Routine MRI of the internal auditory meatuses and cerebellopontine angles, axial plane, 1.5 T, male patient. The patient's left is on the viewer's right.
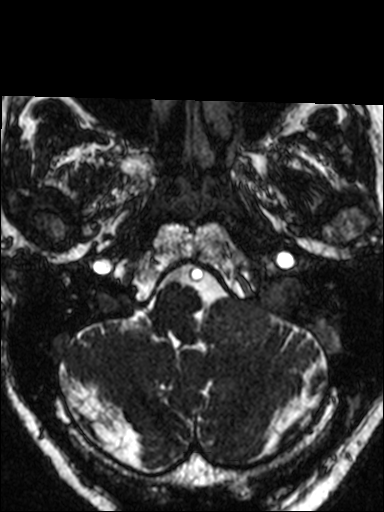
Slice 32 of 88, heavily T2-weighted 3D CISS (0.7 mm spacing, numbered from below).
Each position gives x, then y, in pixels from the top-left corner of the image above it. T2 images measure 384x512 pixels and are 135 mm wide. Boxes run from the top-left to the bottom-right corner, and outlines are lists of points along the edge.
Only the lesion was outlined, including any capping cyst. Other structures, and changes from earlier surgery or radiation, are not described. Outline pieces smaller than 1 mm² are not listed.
Vestibular schwannoma on the left, box [204, 298, 270, 346]. Longest in-plane diameter 24 mm, perpendicular width 18 mm. Its signal is lower than that of CSF on this sequence.
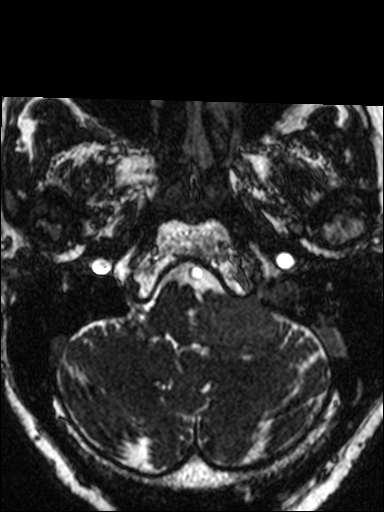
1.4 mm higher: slice 34/88.
Tumor: box [199, 291, 280, 360]. Longest in-plane diameter 32 mm, perpendicular width 25 mm.
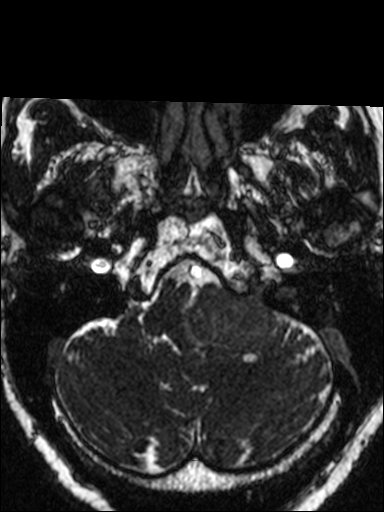
1.4 mm higher: slice 36/88.
Tumor: box [190, 282, 280, 362]. Longest in-plane diameter 34 mm, perpendicular width 24 mm.
These levels pass through the lower part of the tumor, which is 43 mm tall in all.